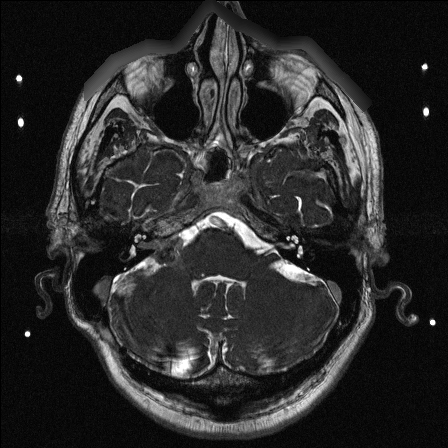
74-year-old male patient. Axial 1.5 T MRI through the skull base and posterior fossa, done to plan Gamma Knife treatment; right side of the patient on the left.
Slice 27 of 80, CISS (1.5 mm spacing, numbered from below).
FINDINGS:
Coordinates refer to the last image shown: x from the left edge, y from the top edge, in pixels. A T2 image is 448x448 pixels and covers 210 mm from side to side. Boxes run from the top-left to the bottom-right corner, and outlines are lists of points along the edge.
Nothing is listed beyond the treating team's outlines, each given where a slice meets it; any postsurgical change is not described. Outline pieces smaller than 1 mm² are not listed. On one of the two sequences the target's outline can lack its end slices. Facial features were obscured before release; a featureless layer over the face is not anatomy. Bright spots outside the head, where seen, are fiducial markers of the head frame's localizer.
On the patient's right side there is a vestibular schwannoma: outline (x=183, y=243), (x=177, y=262), (x=174, y=265), (x=170, y=265), (x=164, y=263), (x=160, y=264), (x=155, y=258), (x=151, y=257), (x=151, y=255), (x=155, y=250), (x=153, y=248), (x=143, y=248), (x=138, y=246), (x=139, y=244), (x=144, y=242), (x=147, y=243), (x=152, y=241), (x=166, y=240), (x=175, y=237), (x=181, y=239). Longest in-plane diameter 21 mm, perpendicular width 13 mm. It is darker than the cerebrospinal fluid.
The right cochlea: box x1=134, y1=234, x2=147, y2=243.
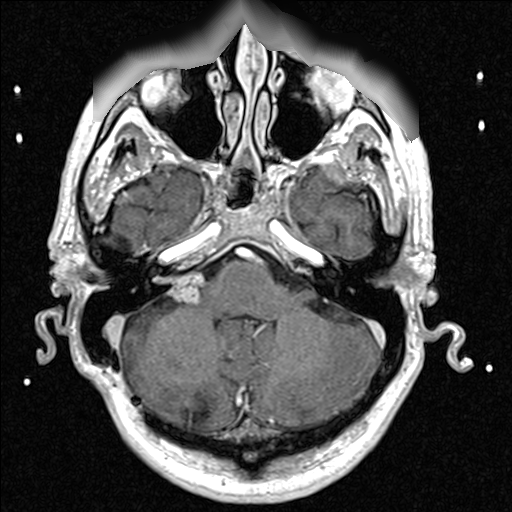
The matching contrast-enhanced T1-weighted 3D gradient-echo slice (33 of 120).
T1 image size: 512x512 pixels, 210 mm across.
Tumor: outline (x=204, y=280), (x=199, y=298), (x=194, y=304), (x=187, y=303), (x=182, y=300), (x=178, y=302), (x=173, y=296), (x=168, y=294), (x=167, y=292), (x=174, y=286), (x=172, y=283), (x=159, y=283), (x=153, y=281), (x=153, y=278), (x=157, y=276), (x=164, y=278), (x=185, y=275), (x=194, y=272), (x=201, y=274). Longest in-plane diameter 21 mm, perpendicular width 13 mm. It is bright after contrast.
The right cochlea: box x1=149, y1=268, x2=163, y2=277.
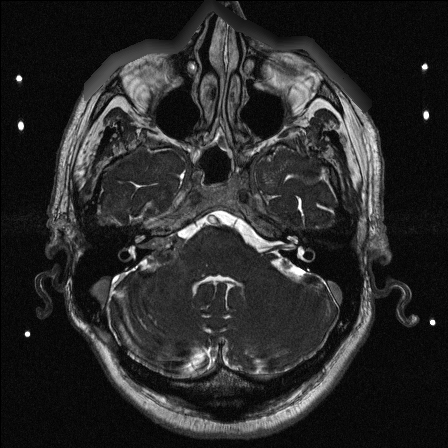
Slice 28 of 80, CISS.
Tumor: outline (x=184, y=240), (x=182, y=247), (x=178, y=250), (x=176, y=254), (x=175, y=261), (x=170, y=264), (x=160, y=264), (x=158, y=263), (x=152, y=253), (x=154, y=249), (x=138, y=246), (x=139, y=245), (x=145, y=244), (x=153, y=240), (x=167, y=238), (x=173, y=235), (x=177, y=235). Longest in-plane diameter 22 mm, perpendicular width 13 mm.
The right cochlea: box x1=135, y1=235, x2=145, y2=243.
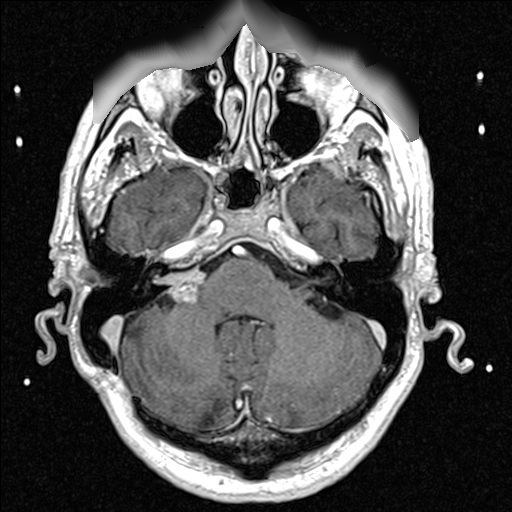
The matching contrast-enhanced T1-weighted 3D gradient-echo slice (34 of 120).
Tumor: outline (x=206, y=275), (x=204, y=279), (x=204, y=283), (x=200, y=286), (x=197, y=298), (x=190, y=303), (x=183, y=302), (x=178, y=302), (x=174, y=299), (x=168, y=290), (x=172, y=285), (x=153, y=282), (x=154, y=280), (x=161, y=279), (x=169, y=274), (x=185, y=273), (x=196, y=268). Longest in-plane diameter 22 mm, perpendicular width 14 mm. The lesion enhances.
The right cochlea: box x1=149, y1=268, x2=162, y2=278.
Impression:
These levels pass through the middle part of a right vestibular schwannoma that spans 20 mm from bottom to top.
At its closest, the tumor reaches to within a millimeter of the cochlea.